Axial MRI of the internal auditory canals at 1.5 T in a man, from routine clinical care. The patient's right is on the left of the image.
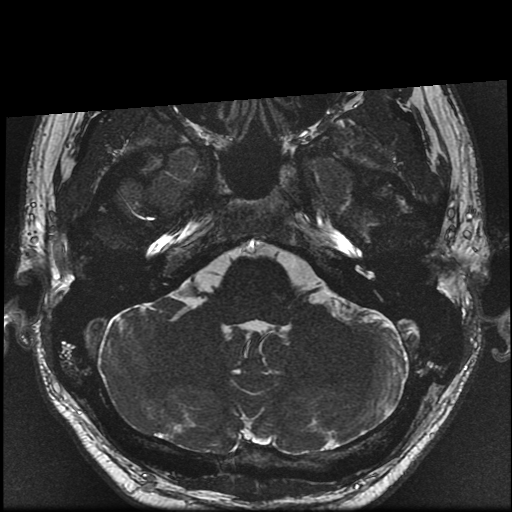
High-resolution T2-weighted (FIESTA), slice 11 of 56 (counted upward, 0.5 mm apart).
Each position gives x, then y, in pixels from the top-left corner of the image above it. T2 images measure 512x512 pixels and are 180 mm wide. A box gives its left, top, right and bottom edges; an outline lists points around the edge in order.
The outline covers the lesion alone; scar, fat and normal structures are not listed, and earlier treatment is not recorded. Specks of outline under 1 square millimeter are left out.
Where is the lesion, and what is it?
There is a right-sided acoustic neuroma (vestibular schwannoma), box {"left": 179, "top": 283, "right": 198, "bottom": 298}. On this slice it is 7.8 mm along its longest axis and 5.3 mm across.
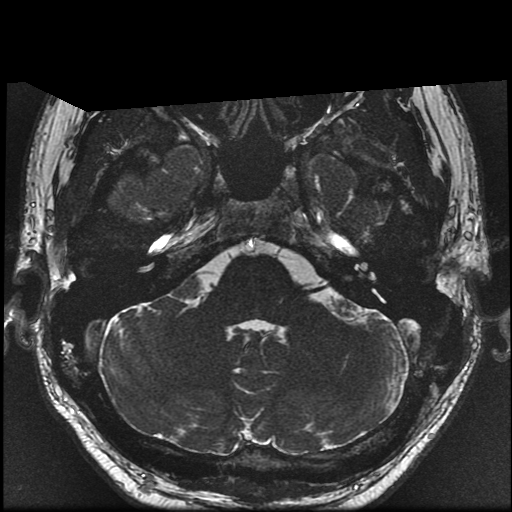
Slice 13 of 56, 1 mm higher.
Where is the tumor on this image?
The tumor on this image: outline [196,274], [192,274], [190,277], [185,279], [180,286], [173,290], [173,294], [176,297], [185,300], [198,298], [199,293], [201,291], [201,282], [196,278]. On this slice it is 11 mm along its longest axis and 8 mm across. It is darker than the cerebrospinal fluid.
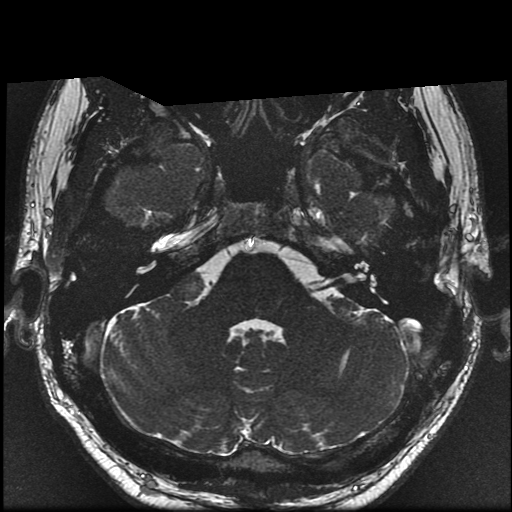
Slice 15 of 56, 1 mm higher.
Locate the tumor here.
The tumor on this image: outline [201,274], [189,273], [184,278], [181,278], [179,281], [175,282], [175,284], [172,287], [172,297], [175,299], [176,302], [185,303], [188,300], [195,300], [203,291], [205,291], [204,279], [202,278]. On this slice it is 13 mm along its longest axis and 9.9 mm across. It is darker than the cerebrospinal fluid.
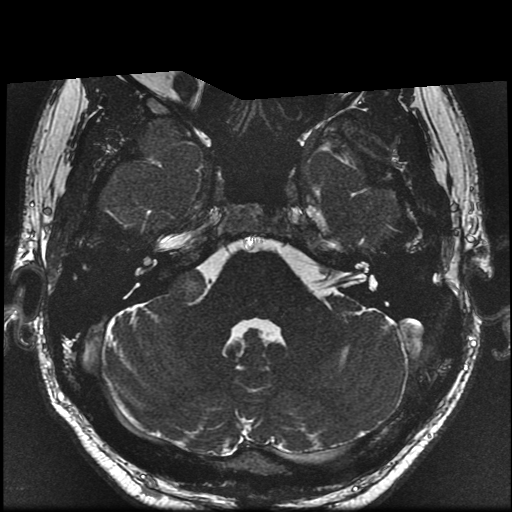
Slice 17 of 56, 1 mm higher.
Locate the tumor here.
The tumor on this image: 2 parts, outline [200,270], [190,269], [186,272], [181,273], [180,275], [177,275], [171,285], [172,296], [181,302], [191,302], [200,298], [204,293], [205,288], [207,287], [207,280], [204,278]; box {"left": 159, "top": 269, "right": 173, "bottom": 280}.
These levels pass through the lower part of the tumor, which is 12 mm tall in all.